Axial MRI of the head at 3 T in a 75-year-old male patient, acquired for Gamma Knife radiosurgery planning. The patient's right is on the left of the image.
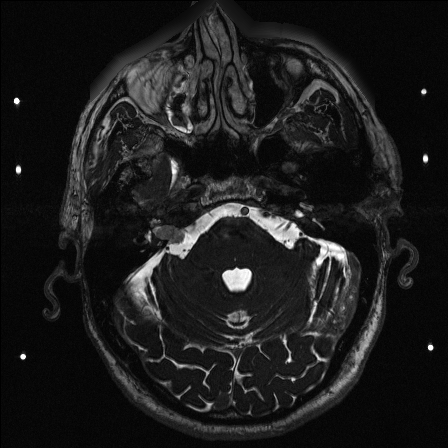
High-resolution T2-weighted (CISS), slice 32 of 80 (counted upward, 1.5 mm apart).
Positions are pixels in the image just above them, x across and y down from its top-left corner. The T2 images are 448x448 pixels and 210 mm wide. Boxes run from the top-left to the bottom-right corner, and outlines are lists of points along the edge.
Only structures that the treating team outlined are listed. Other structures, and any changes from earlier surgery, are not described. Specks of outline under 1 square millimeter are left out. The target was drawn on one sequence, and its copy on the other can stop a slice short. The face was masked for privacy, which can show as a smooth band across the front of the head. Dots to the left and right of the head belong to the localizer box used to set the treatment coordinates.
There is a right-sided vestibular schwannoma, outline (184, 239), (181, 243), (172, 243), (168, 240), (162, 240), (158, 238), (155, 232), (163, 226), (170, 225), (182, 231), (184, 233). It measures 14 x 7.8 mm on this slice (longest diameter and the width at right angles to it). It is darker than the cerebrospinal fluid.
Cochlea on the right, box [151, 219, 160, 224].
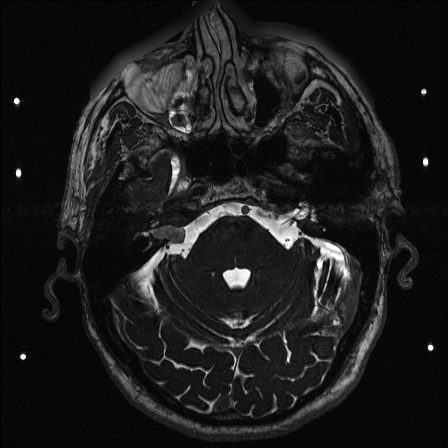
Next slice up, high-resolution T2-weighted (CISS) (33 of 80).
Tumor: outline (185, 238), (182, 244), (172, 244), (168, 240), (159, 240), (156, 238), (153, 231), (154, 230), (162, 227), (173, 226), (180, 228), (185, 232). It measures 15 x 8 mm on this slice (longest diameter and the width at right angles to it).
Cochlea on the right, box [151, 221, 159, 227].
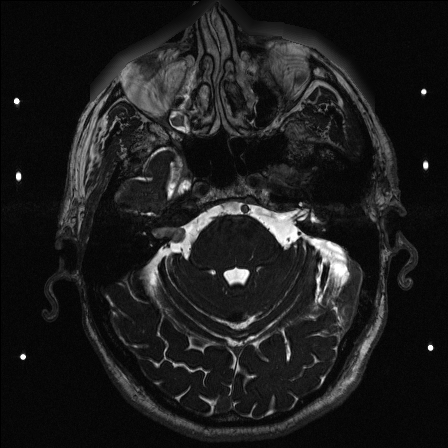
Next slice up, high-resolution T2-weighted (CISS) (34 of 80).
Tumor: outline (186, 233), (185, 238), (183, 242), (177, 244), (172, 243), (170, 239), (170, 238), (160, 239), (156, 237), (153, 233), (154, 230), (166, 227), (183, 228). It measures 15 x 7.8 mm on this slice (longest diameter and the width at right angles to it). Its signal is lower than that of CSF on this sequence.
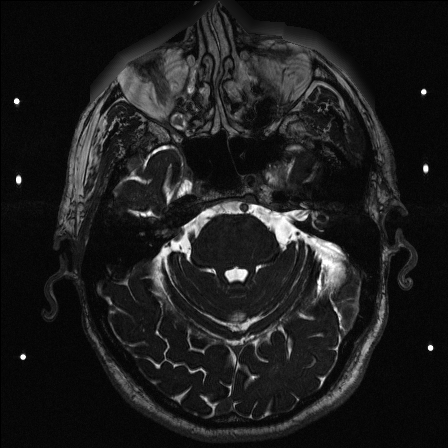
Next slice up, high-resolution T2-weighted (CISS) (35 of 80).
Tumor: outline (176, 233), (175, 237), (171, 239), (168, 238), (169, 236), (163, 236), (163, 235), (160, 235), (158, 233), (162, 230), (169, 229), (176, 231). It measures 8.6 x 4.7 mm on this slice (longest diameter and the width at right angles to it).
These levels pass through the middle part of a right vestibular schwannoma that spans 9 mm from bottom to top.
The shortest distance from the tumor to the cochlea, over all slices, is 1.3 mm.